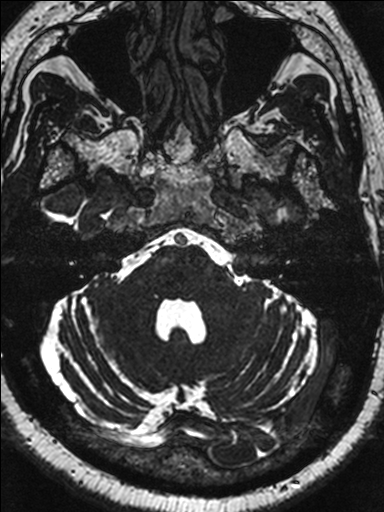
Axial MRI of the internal auditory canals at 1.5 T in a male patient, from routine clinical care. The patient's right is on the left of the image.
Slice 35 of 64, thin-slice T2-weighted CISS (0.7 mm spacing, numbered from below).
Findings:
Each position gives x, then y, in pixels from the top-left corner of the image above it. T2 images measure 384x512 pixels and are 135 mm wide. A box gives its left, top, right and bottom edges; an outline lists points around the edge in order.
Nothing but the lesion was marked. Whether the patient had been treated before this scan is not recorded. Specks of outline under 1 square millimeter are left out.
Vestibular schwannoma on the left, outline [233,268], [237,275], [244,275], [248,270], [280,265], [281,261], [275,254], [265,255], [260,252], [238,252], [233,261]. It measures 17 x 8.3 mm on this slice (longest diameter and the width at right angles to it). Compared with the bright fluid it appears gray.
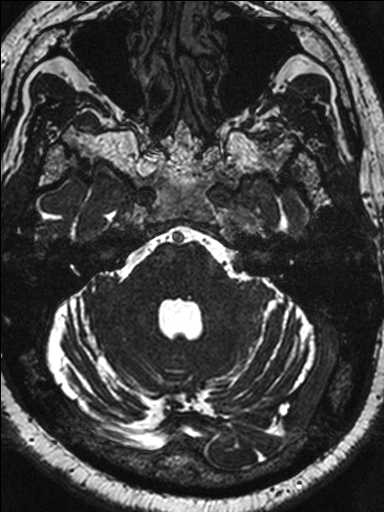
1.4 mm higher: slice 37/64.
The tumor on this image: 2 parts, outline [250,251], [250,253], [252,254], [253,260], [257,264], [268,263], [271,259], [273,259], [275,257], [275,254], [269,253], [269,252], [262,252], [260,250], [251,250]; box {"left": 234, "top": 254, "right": 246, "bottom": 272}.
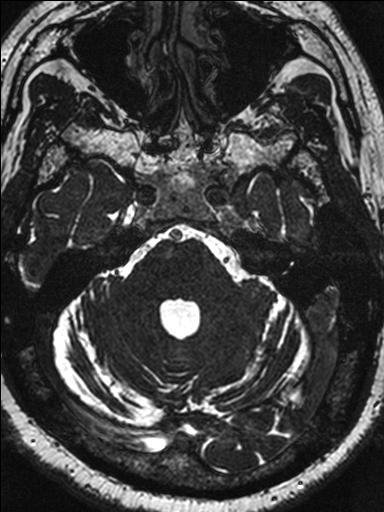
1.4 mm higher: slice 39/64.
The tumor on this image: box {"left": 252, "top": 251, "right": 275, "bottom": 264}. It measures 8.6 x 3.9 mm on this slice (longest diameter and the width at right angles to it).
IMPRESSION:
These levels pass through the upper part of a left vestibular schwannoma that spans 9.1 mm from bottom to top.